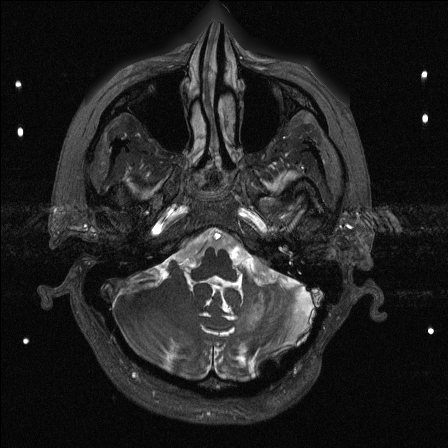
MRI through the posterior fossa, axial plane, 1.5 T. 51-year-old woman; planning study for stereotactic radiosurgery. Anterior is up and the patient's left is on the viewer's right.
High-resolution T2-weighted (CISS) image, slice 8/80 from the bottom; slice spacing 1.5 mm.
Findings:
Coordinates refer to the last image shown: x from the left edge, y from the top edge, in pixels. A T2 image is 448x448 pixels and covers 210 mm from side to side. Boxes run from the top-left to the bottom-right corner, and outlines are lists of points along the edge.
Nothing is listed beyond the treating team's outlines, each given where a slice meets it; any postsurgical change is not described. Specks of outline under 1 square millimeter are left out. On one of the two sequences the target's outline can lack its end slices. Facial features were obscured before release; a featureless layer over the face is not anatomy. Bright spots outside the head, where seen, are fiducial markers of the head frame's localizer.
Left vestibular schwannoma: box left=254, top=257, right=275, bottom=272. Longest in-plane diameter 10 mm, perpendicular width 6.8 mm. Its signal is lower than that of CSF on this sequence.
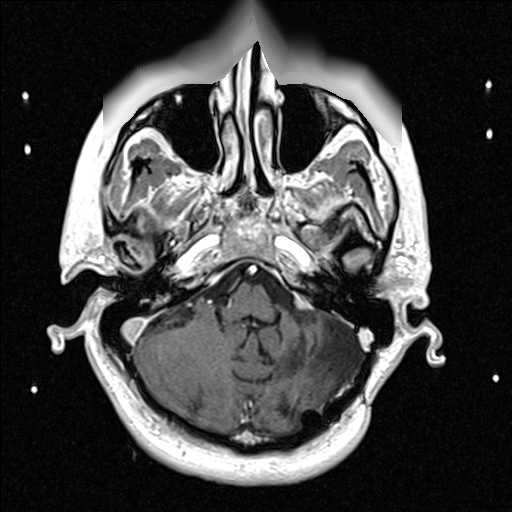
The matching contrast-enhanced T1-weighted slice (32 of 120).
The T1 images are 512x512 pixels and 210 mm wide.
Tumor: box left=295, top=294, right=313, bottom=310. Longest in-plane diameter 9.1 mm, perpendicular width 4.9 mm. It enhances and is brighter than brain. This slice clips the lower edge of the tumor.
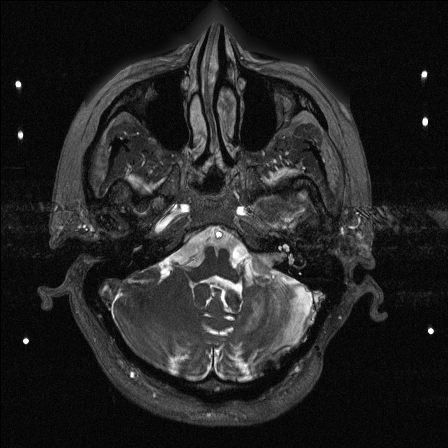
Slice 9 of 80, high-resolution T2-weighted (CISS).
Tumor: box left=252, top=253, right=284, bottom=274. Longest in-plane diameter 16 mm, perpendicular width 11 mm.
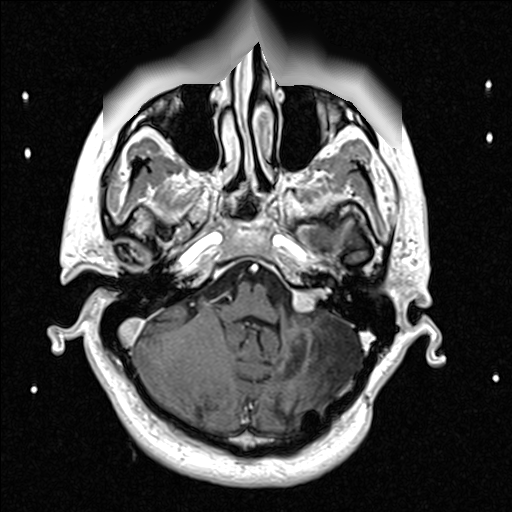
The matching contrast-enhanced T1-weighted slice (33 of 120).
Tumor: box left=292, top=288, right=329, bottom=312. Longest in-plane diameter 16 mm, perpendicular width 10 mm.
IMPRESSION:
These levels pass through the lower part of the tumor, which is 15 mm tall in all.